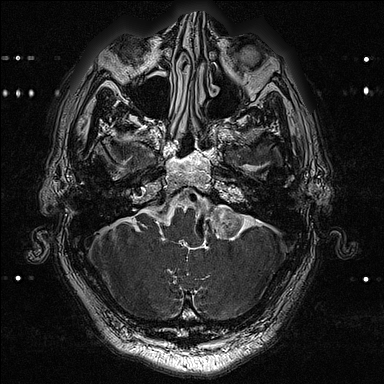
MRI through the posterior fossa, axial plane, 1.5 T. 84-year-old male patient; planning study for stereotactic radiosurgery. Anterior is up and the patient's left is on the viewer's right.
Thin-slice T2-weighted TSE image, slice 16/40 from the bottom; slice spacing 1.5 mm.
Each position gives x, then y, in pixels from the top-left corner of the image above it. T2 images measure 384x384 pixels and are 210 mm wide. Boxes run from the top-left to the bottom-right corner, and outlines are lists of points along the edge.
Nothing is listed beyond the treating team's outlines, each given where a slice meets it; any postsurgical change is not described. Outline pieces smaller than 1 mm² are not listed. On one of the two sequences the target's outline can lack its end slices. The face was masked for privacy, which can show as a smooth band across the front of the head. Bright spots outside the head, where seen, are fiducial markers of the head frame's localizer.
Left vestibular schwannoma (acoustic neuroma): box [209, 207, 244, 239]. It measures 19 x 18 mm on this slice (longest diameter and the width at right angles to it).
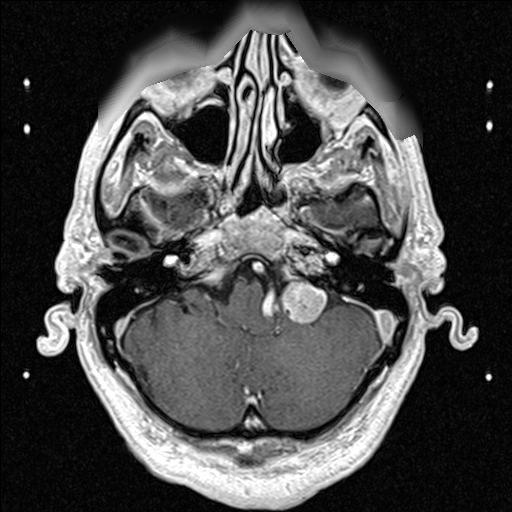
Contrast-enhanced T1-weighted image at about the same level (slice 30 of 120).
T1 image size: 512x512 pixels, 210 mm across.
Schwannoma, box [281, 281, 327, 324]. It measures 19 x 18 mm on this slice (longest diameter and the width at right angles to it). It is bright after contrast.
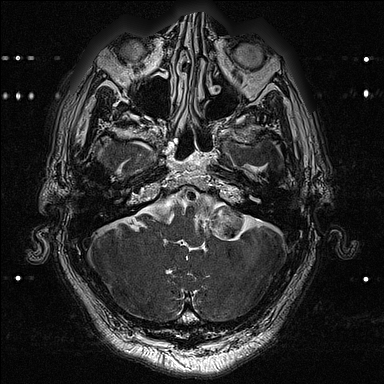
Next slice up, thin-slice T2-weighted TSE (17 of 40).
Schwannoma, box [208, 204, 245, 241]. It measures 20 x 20 mm on this slice (longest diameter and the width at right angles to it).
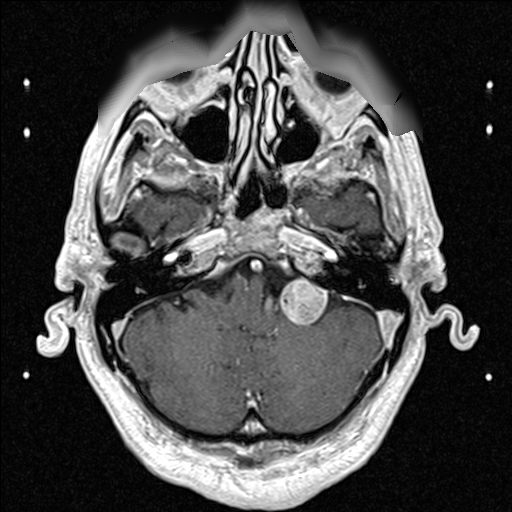
Contrast-enhanced T1-weighted image at about the same level (slice 31 of 120).
Schwannoma, box [279, 279, 327, 326]. It measures 20 x 19 mm on this slice (longest diameter and the width at right angles to it). Enhancement is strong and mostly uniform.
These levels pass through the lower part of the tumor, which is 30 mm tall in all.